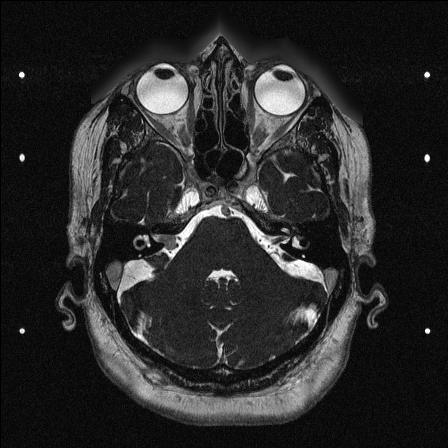
70-year-old female patient. Axial 1.5 T MRI through the skull base and posterior fossa, done to plan Gamma Knife treatment; right side of the patient on the left.
CISS image, slice 32/80 from the bottom; slice spacing 1 mm.
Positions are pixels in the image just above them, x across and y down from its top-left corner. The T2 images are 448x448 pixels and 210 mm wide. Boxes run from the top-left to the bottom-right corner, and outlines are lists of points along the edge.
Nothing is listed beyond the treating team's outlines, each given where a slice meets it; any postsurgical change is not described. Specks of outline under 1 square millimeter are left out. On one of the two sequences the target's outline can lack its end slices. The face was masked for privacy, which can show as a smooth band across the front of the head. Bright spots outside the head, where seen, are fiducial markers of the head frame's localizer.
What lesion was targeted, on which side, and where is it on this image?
On the patient's right side there is a vestibular schwannoma (acoustic neuroma): box (x1=158 y1=234 x2=176 y2=250). It measures 9.8 x 7.5 mm on this slice (longest diameter and the width at right angles to it). Compared with the bright fluid it appears gray.
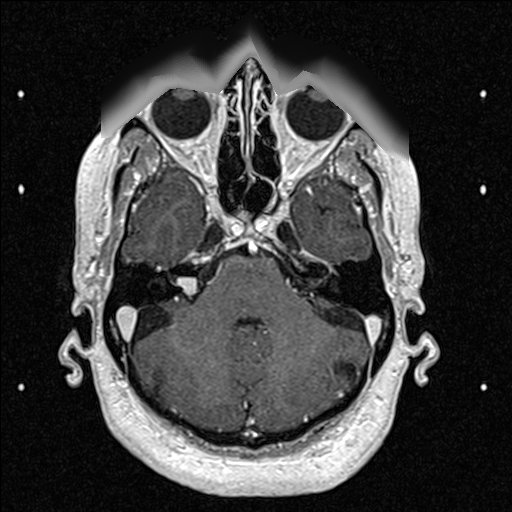
Contrast-enhanced T1-weighted 3D gradient-echo image at about the same level (slice 48 of 160).
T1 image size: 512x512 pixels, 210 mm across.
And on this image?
Tumor: box (x1=176 y1=277 x2=197 y2=295). It measures 9.8 x 7.6 mm on this slice (longest diameter and the width at right angles to it). It enhances strongly and fairly evenly.
This level passes through the middle part of the tumor, which is 6 mm tall in all.